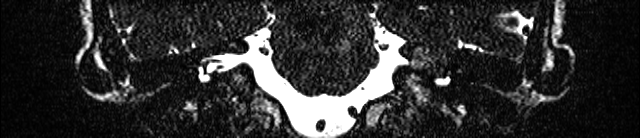
Routine MRI of the internal auditory meatuses and cerebellopontine angles, coronal plane, 1.5 T, female patient. The patient's left is on the viewer's right. The slices were reformatted from a 3D acquisition.
Slice 31 of 68, thin-slice T2-weighted (0.4 mm spacing, numbered from anterior to posterior).
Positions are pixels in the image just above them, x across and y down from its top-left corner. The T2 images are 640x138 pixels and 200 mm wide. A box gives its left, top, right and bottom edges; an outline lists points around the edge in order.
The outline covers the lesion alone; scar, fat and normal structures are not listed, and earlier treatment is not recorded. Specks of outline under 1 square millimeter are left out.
On the patient's left side there is a vestibular schwannoma: outline [412,50], [411,56], [409,56], [411,69], [414,71], [419,71], [421,75], [442,75], [440,67], [449,63], [449,54], [448,52], [445,52], [443,48], [416,46], [415,49]. It measures 13 x 11 mm on this slice (longest diameter and the width at right angles to it). Compared with the bright fluid it appears gray.
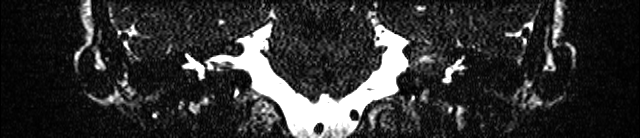
Slice 34 of 68.
Schwannoma, outline [411,50], [411,54], [409,56], [409,71], [416,75], [443,75], [443,69], [451,65], [451,60], [449,58], [450,52], [448,52], [446,48], [417,45], [413,50]. It measures 14 x 12 mm on this slice (longest diameter and the width at right angles to it). It is darker than the cerebrospinal fluid.
Largest coronal size 14 x 12 mm, anteroposterior extent 13 mm, volume 0.68 cm³ (from the outlines on all slices).